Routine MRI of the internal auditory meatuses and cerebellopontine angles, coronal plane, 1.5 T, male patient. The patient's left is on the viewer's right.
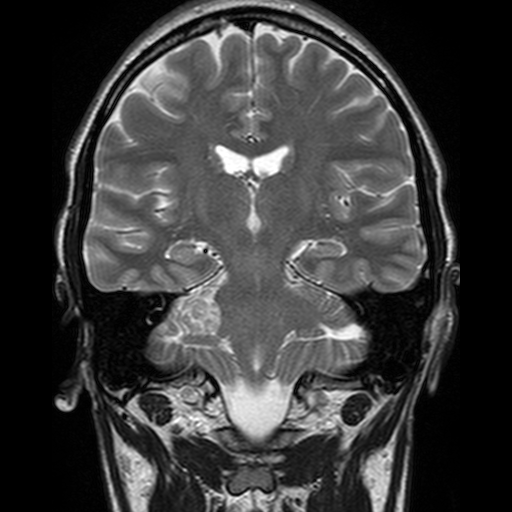
Slice 21 of 40, thin-slice T2-weighted (3 mm spacing, numbered from anterior to posterior).
FINDINGS:
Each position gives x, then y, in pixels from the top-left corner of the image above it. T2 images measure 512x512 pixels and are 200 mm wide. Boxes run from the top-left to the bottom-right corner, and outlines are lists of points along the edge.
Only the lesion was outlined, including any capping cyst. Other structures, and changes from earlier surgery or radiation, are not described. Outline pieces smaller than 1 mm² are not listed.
On the patient's right side there is a vestibular schwannoma: outline (183 305), (181 319), (190 332), (197 336), (208 336), (211 333), (216 333), (217 324), (221 318), (219 306), (215 303), (209 303), (203 299), (197 299), (191 303). It measures 17 x 15 mm on this slice (longest diameter and the width at right angles to it).
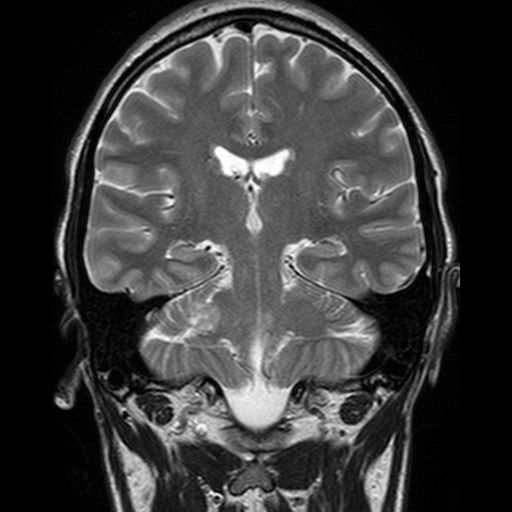
Slice 22 of 40.
Tumor: outline (190 303), (183 313), (185 326), (196 335), (200 336), (218 334), (220 331), (220 321), (222 316), (220 315), (220 311), (216 304), (212 302). It measures 16 x 14 mm on this slice (longest diameter and the width at right angles to it).
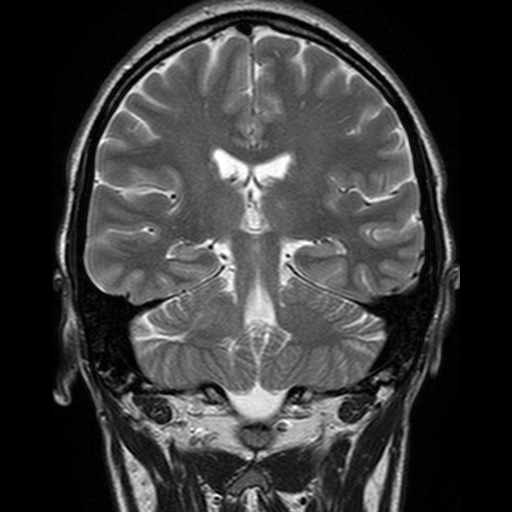
Slice 23 of 40.
Tumor: box {"x1": 189, "y1": 314, "x2": 206, "y2": 325}. It measures 7.6 x 4.6 mm on this slice (longest diameter and the width at right angles to it). This is the most posterior slice with a tumor outline.
Impression:
These levels pass through the back part of the tumor, which measures 21 mm from front to back in all.